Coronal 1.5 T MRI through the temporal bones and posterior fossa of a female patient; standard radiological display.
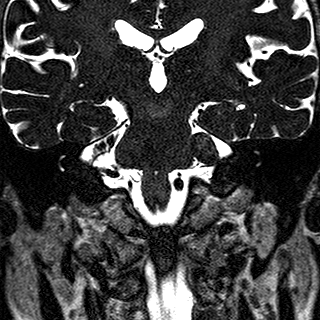
High-resolution T2-weighted (DRIVE), slice 53 of 80 (counted from the front, 0.6 mm apart).
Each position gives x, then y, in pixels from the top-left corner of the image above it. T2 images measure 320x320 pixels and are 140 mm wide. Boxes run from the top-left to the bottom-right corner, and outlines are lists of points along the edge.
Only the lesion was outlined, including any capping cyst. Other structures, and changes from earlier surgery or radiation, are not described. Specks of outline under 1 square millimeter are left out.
There is a left-sided vestibular schwannoma, outline (193 136), (192 143), (190 144), (192 149), (195 150), (194 155), (198 161), (206 165), (214 165), (217 162), (225 161), (224 159), (218 158), (216 146), (211 137), (205 136), (204 133), (197 133). Longest in-plane diameter 18 mm, perpendicular width 12 mm. It is darker than the cerebrospinal fluid.
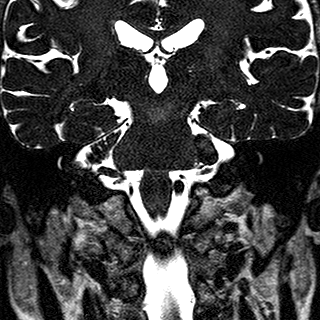
Slice 55 of 80, 1.2 mm further back.
Schwannoma, outline (198 134), (194 139), (194 143), (192 143), (193 148), (196 149), (196 158), (198 161), (201 161), (204 164), (213 165), (218 159), (217 150), (215 150), (215 146), (213 146), (212 141), (208 137), (203 136), (203 134). Longest in-plane diameter 15 mm, perpendicular width 9.7 mm. It is darker than the cerebrospinal fluid.
These levels pass through the back part of a left vestibular schwannoma that spans 16 mm from front to back.